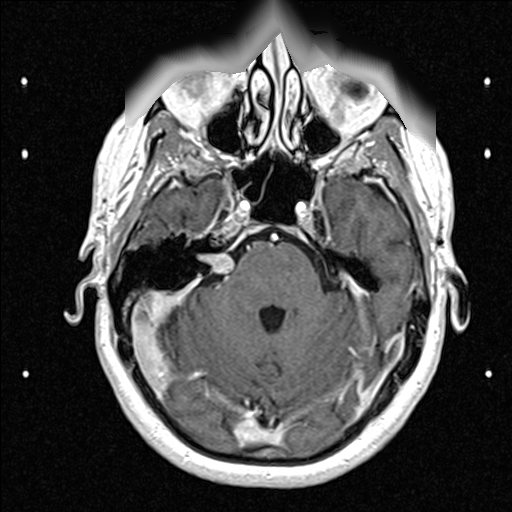
Stereotactic planning MRI (1.5 T), axial, 64-year-old woman. Standard radiological display.
Post-gadolinium T1-weighted image, slice 36/120 from the bottom; slice spacing 1.5 mm.
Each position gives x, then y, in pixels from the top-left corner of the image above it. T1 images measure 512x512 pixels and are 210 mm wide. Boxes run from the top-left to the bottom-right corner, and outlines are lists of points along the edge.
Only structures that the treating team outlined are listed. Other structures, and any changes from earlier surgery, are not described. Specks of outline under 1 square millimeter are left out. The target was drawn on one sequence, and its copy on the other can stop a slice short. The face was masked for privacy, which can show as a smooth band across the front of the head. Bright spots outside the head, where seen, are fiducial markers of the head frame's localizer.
On the patient's right side there is a vestibular schwannoma: outline (199 259), (200 255), (226 254), (233 261), (233 268), (227 274), (217 273), (213 271), (212 265). Longest in-plane diameter 15 mm, perpendicular width 8.6 mm. The lesion enhances fairly homogeneously.
This level passes through the middle part of the tumor, which is 9 mm tall in all.